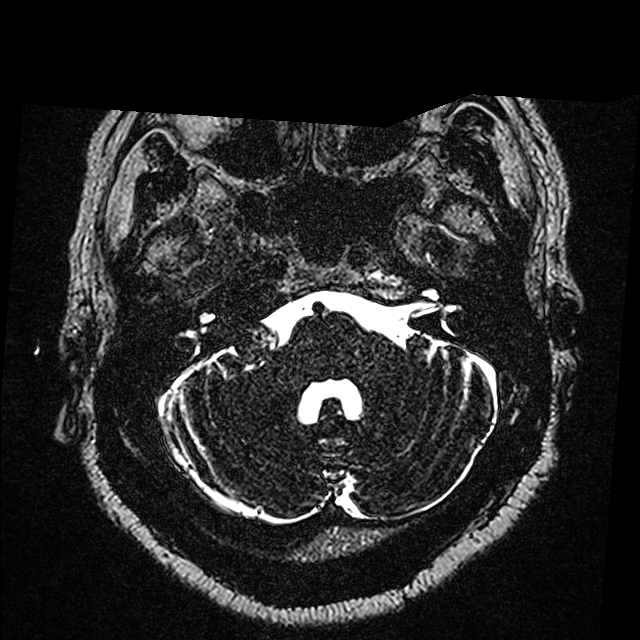
Axial MRI of the internal auditory canals at 1.5 T in a male patient, from routine clinical care. The patient's right is on the left of the image.
Heavily T2-weighted image, slice 38/72 from the bottom; slice spacing 0.6 mm.
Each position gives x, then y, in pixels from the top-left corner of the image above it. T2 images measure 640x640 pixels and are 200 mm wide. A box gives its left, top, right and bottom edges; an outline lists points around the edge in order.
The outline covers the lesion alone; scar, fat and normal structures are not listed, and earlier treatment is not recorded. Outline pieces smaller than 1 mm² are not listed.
Right vestibular schwannoma: box {"x1": 209, "y1": 319, "x2": 278, "y2": 366}. On this slice it is 22 mm along its longest axis and 14 mm across. Its signal is lower than that of CSF on this sequence.
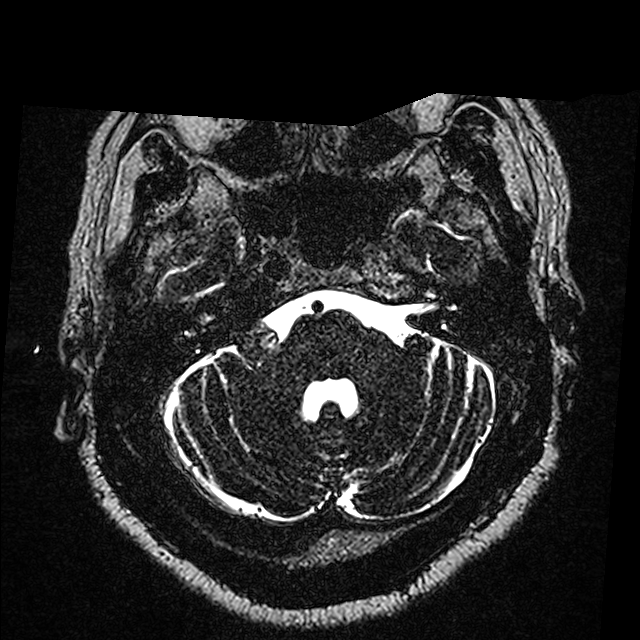
Slice 40 of 72.
Tumor: box {"x1": 230, "y1": 323, "x2": 279, "y2": 366}. On this slice it is 16 mm along its longest axis and 14 mm across. Compared with the bright fluid it appears gray.
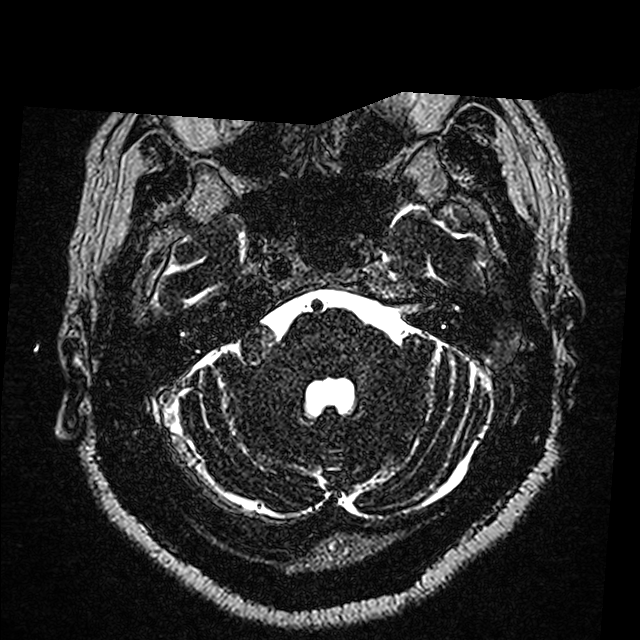
Slice 42 of 72.
Tumor: box {"x1": 241, "y1": 324, "x2": 276, "y2": 368}. On this slice it is 15 mm along its longest axis and 11 mm across. Its signal is lower than that of CSF on this sequence.
Largest axial size 22 x 14 mm, craniocaudal extent 11 mm, volume 1.2 cm³ (from the T2 outlines on all slices).